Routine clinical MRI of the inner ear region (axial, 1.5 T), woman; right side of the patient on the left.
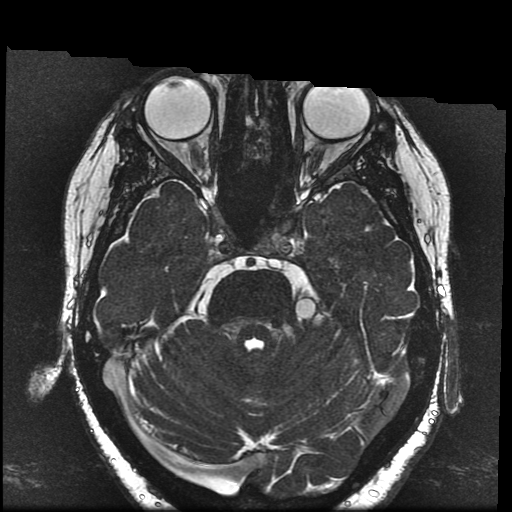
Slice 47 of 64, FIESTA (0.5 mm spacing, numbered from below).
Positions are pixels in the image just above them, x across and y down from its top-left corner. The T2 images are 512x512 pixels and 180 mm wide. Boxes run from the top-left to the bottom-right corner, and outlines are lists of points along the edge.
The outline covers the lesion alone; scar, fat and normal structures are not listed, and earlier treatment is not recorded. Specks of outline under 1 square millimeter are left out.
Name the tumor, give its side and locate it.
Left acoustic neuroma (vestibular schwannoma): outline (298,299), (294,307), (294,313), (297,322), (305,328), (323,327), (324,324), (327,322), (327,318), (325,314), (322,312), (322,310), (318,307), (314,298), (302,297). Longest in-plane diameter 13 mm, perpendicular width 10 mm.
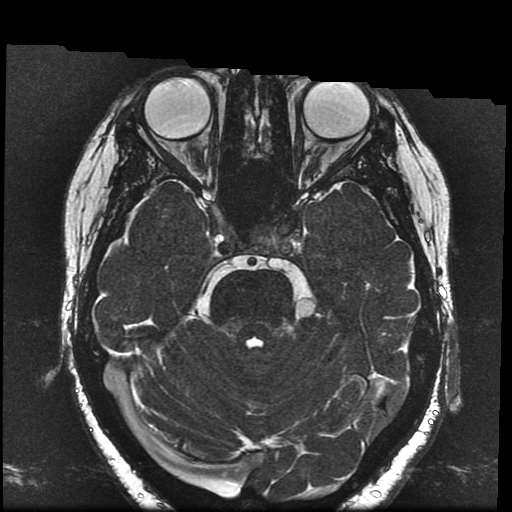
Slice 49 of 64, 1 mm higher.
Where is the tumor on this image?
Tumor: outline (313,299), (305,298), (296,303), (294,309), (294,318), (296,321), (300,322), (302,319), (307,318), (309,316), (314,316), (318,310), (318,305). Longest in-plane diameter 9.7 mm, perpendicular width 7.9 mm.
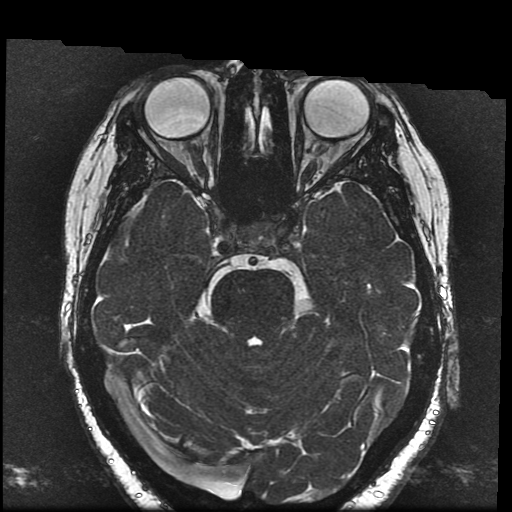
Slice 51 of 64, 1 mm higher.
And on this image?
Tumor: outline (314,302), (311,299), (303,299), (303,300), (297,302), (296,306), (295,306), (295,314), (299,315), (299,316), (306,316), (308,314), (311,314), (314,311). Longest in-plane diameter 7.8 mm, perpendicular width 6.1 mm.
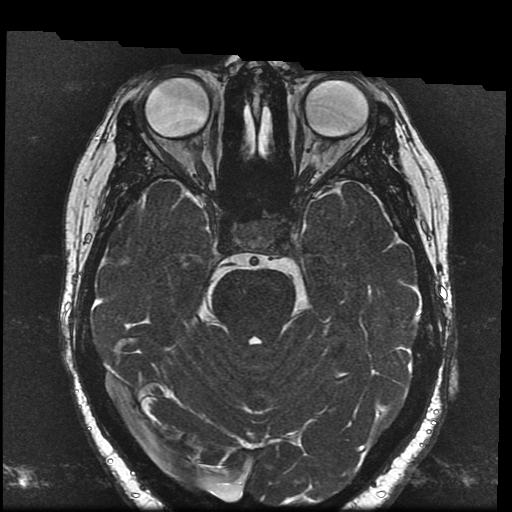
Slice 53 of 64, 1 mm higher.
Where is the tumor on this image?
Tumor: box (x1=299 y1=300 x2=312 y2=311). Longest in-plane diameter 4.8 mm, perpendicular width 3.8 mm. This is the highest slice with a tumor outline.
These levels pass through the upper part of a left acoustic neuroma (vestibular schwannoma) that spans 23 mm from bottom to top.